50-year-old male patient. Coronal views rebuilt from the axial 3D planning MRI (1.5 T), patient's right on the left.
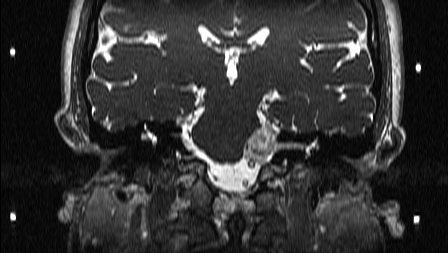
Coronal view 1/3 (anterior first), thin-slice T2-weighted CISS.
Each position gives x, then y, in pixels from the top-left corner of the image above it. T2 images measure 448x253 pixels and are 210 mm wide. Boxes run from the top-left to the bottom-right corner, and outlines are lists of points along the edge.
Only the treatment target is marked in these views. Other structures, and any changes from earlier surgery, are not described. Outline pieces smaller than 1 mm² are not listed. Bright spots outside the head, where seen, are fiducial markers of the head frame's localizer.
There is a left-sided vestibular schwannoma (acoustic neuroma), box x1=244, y1=126, x2=303, y2=165. It measures 28 mm from side to side and 18 mm from top to bottom in this plane.
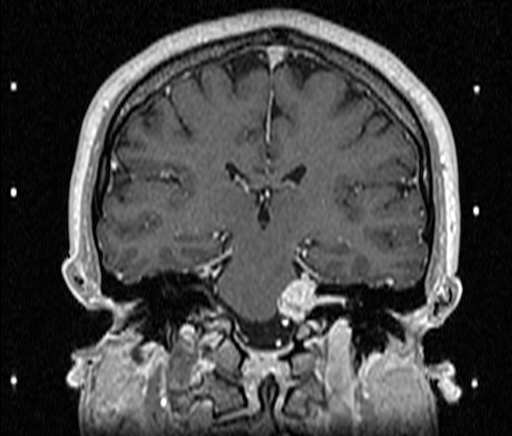
Contrast-enhanced T1-weighted 3D gradient-echo, same coronal plane.
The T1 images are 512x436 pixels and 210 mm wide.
The tumor on this image: box x1=277, y1=277, x2=345, y2=321. It measures 28 mm from side to side and 18 mm from top to bottom in this plane. The lesion enhances.
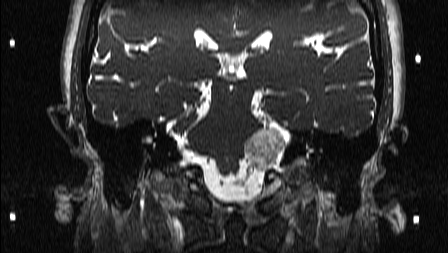
Coronal view 2/3 (anterior first), thin-slice T2-weighted CISS.
The tumor on this image: box x1=243, y1=129, x2=284, y2=171. It measures 19 mm from side to side and 20 mm from top to bottom in this plane. It is darker than the cerebrospinal fluid.
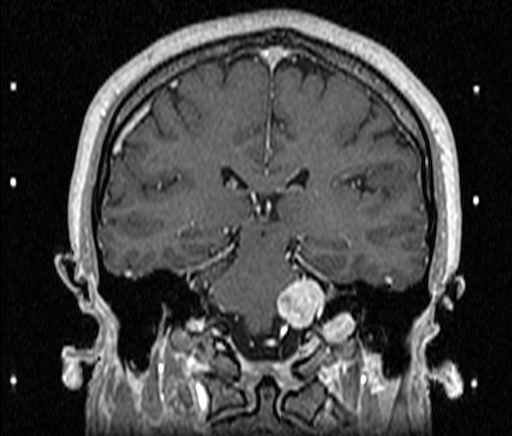
Contrast-enhanced T1-weighted 3D gradient-echo, same coronal plane.
The tumor on this image: box x1=277, y1=280, x2=323, y2=328. It measures 19 mm from side to side and 20 mm from top to bottom in this plane.
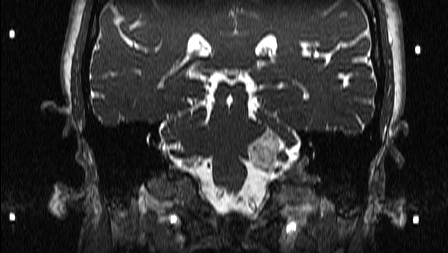
Coronal view 3/3 (anterior first), thin-slice T2-weighted CISS.
The tumor on this image: box x1=247, y1=132, x2=278, y2=170. It measures 15 mm from side to side and 18 mm from top to bottom in this plane. Compared with the bright fluid it appears gray.
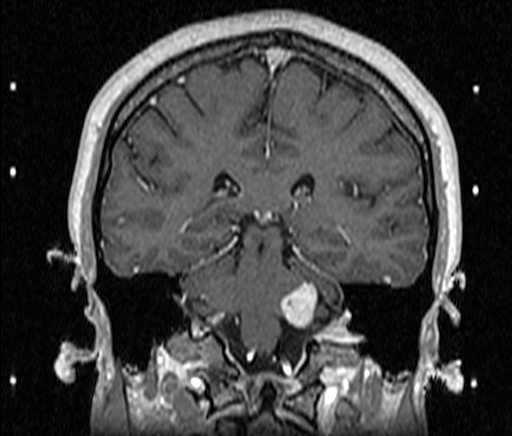
Contrast-enhanced T1-weighted 3D gradient-echo, same coronal plane.
The tumor on this image: box x1=281, y1=284, x2=317, y2=328. It measures 15 mm from side to side and 18 mm from top to bottom in this plane. It enhances strongly and fairly evenly.
From the outlines on all axial T1 slices, the tumor spans 28 mm from side to side, 17 mm from front to back and 22 mm from bottom to top; its volume is 3.2 cm³.